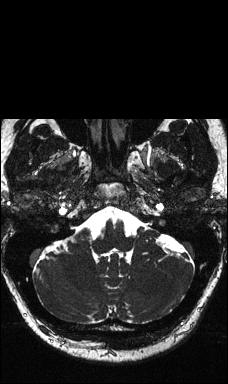
Axial 1.5 T MRI through the temporal bones and posterior fossa of a female patient; standard radiological display.
Thin-slice T2-weighted CISS, slice 10 of 48 (counted upward, 0.6 mm apart).
Findings:
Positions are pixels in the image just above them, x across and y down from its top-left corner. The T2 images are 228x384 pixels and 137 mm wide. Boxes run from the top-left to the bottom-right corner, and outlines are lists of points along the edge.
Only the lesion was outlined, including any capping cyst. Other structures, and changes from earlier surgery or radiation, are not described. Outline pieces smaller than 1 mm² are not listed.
On the patient's right side there is a vestibular schwannoma: box x1=75, y1=229, x2=89, y2=240. On this slice it is 9.4 mm along its longest axis and 6.4 mm across. Compared with the bright fluid it appears gray.
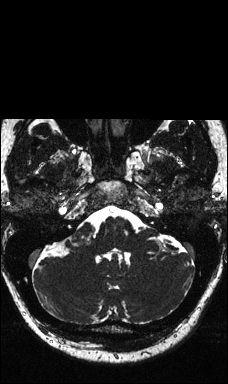
Slice 12 of 48.
The tumor on this image: box x1=73, y1=223, x2=94, y2=247. On this slice it is 16 mm along its longest axis and 13 mm across.
IMPRESSION:
These levels pass through the lower part of the tumor, which is 17 mm tall in all.